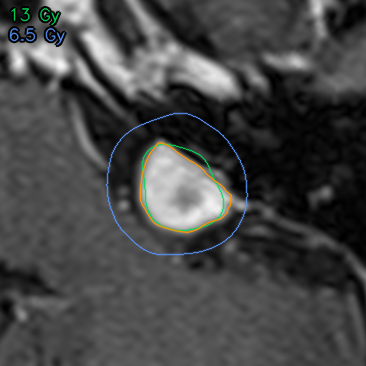
Gamma Knife treatment plan for a 77-year-old male patient, shown on enlarged axial MRI (50 mm across). The patient's right is on the left of the image.
Lower level, contrast-enhanced T1-weighted.
FINDINGS:
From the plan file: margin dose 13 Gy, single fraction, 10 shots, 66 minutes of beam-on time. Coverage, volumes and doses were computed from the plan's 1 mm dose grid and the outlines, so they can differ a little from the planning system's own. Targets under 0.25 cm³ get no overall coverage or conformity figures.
Orange: the target, a left vestibular schwannoma. Green: the 13 Gy prescription isodose line. Blue: the 6.5 Gy line, half the prescription. The prescription line covers about 94% of the target on this slice.
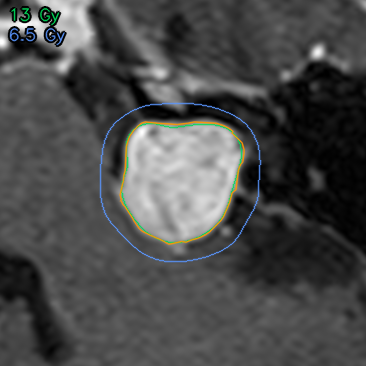
Level of the largest cross-section, contrast-enhanced T1-weighted.
The prescription line covers about 97% of the target on this slice.
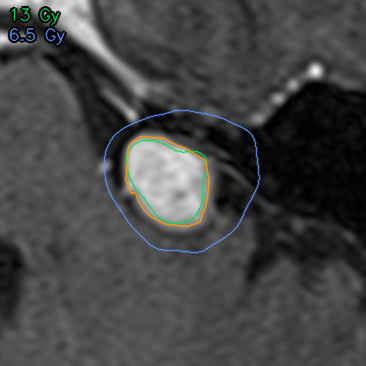
Contrast-enhanced T1-weighted, upper part of the target.
The prescription line covers about 84% of the target on this slice.
Summary:
The 13 Gy line is the 43% isodose (maximum about 30 Gy). It encloses 1.8 cm³ and covers about 93% of the 1.9 cm³ target, with selectivity near 0.96, a Paddick index near 0.90 and a gradient index near 2.5.